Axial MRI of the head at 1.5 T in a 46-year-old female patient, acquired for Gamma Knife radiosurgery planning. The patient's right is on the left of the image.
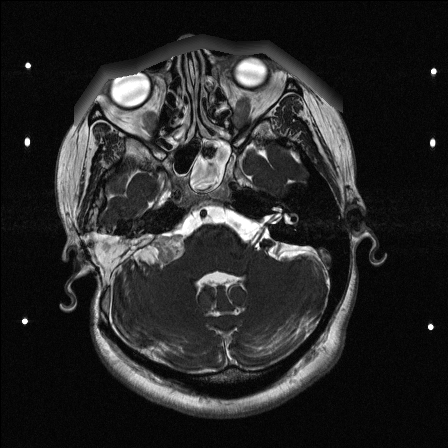
Thin-slice T2-weighted CISS, slice 31 of 80 (counted upward, 1.5 mm apart).
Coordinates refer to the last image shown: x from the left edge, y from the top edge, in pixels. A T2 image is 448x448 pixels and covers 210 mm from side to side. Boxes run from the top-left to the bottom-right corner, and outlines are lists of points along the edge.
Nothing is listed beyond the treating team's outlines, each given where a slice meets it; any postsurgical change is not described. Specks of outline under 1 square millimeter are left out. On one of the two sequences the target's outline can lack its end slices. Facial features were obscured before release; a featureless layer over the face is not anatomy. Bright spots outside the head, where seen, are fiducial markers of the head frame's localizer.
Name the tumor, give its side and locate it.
There is a right-sided vestibular schwannoma (acoustic neuroma), box x1=153, y1=235, x2=184, y2=262. On this slice it is 15 mm along its longest axis and 15 mm across. It is darker than the cerebrospinal fluid.
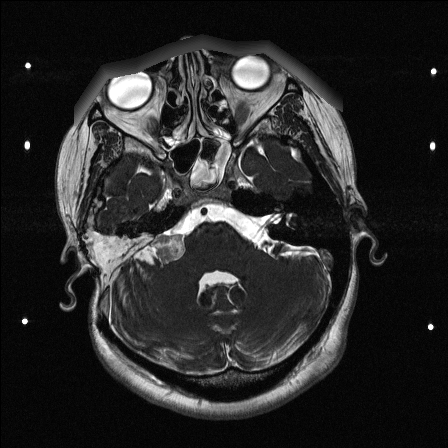
Slice 32 of 80, thin-slice T2-weighted CISS.
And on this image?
The tumor on this image: box x1=155, y1=234, x2=185, y2=262. On this slice it is 15 mm along its longest axis and 14 mm across. Its signal is lower than that of CSF on this sequence.
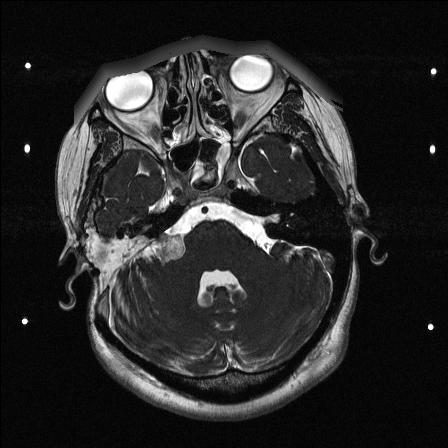
Slice 33 of 80, thin-slice T2-weighted CISS.
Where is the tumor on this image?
The tumor on this image: box x1=158, y1=233, x2=186, y2=260. On this slice it is 14 mm along its longest axis and 13 mm across. It is darker than the cerebrospinal fluid.
These levels pass through the middle part of a right vestibular schwannoma (acoustic neuroma) that spans 18 mm from bottom to top.